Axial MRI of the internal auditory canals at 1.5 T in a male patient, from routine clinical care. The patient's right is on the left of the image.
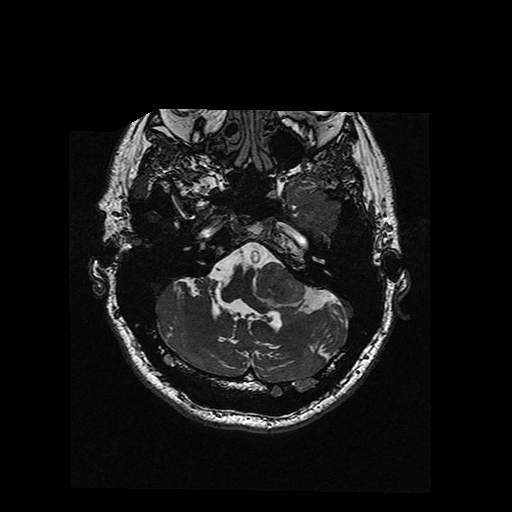
Slice 47 of 144, high-resolution T2-weighted (FIESTA) (0.4 mm spacing, numbered from below).
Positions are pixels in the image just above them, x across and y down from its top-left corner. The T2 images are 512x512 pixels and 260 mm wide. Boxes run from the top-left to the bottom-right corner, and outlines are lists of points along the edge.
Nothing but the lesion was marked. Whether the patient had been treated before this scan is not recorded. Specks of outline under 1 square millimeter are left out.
Vestibular schwannoma on the left, box x1=256, y1=262, x2=305, y2=305. Longest in-plane diameter 26 mm, perpendicular width 21 mm. Its signal is lower than that of CSF on this sequence.
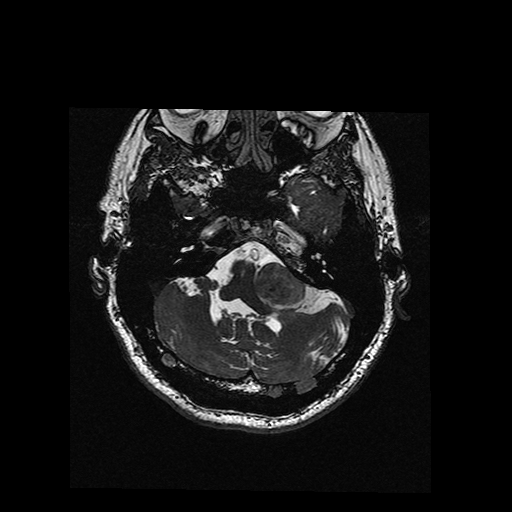
1.2 mm higher: slice 50/144.
The tumor on this image: box x1=254, y1=262, x2=305, y2=307. Longest in-plane diameter 27 mm, perpendicular width 22 mm.
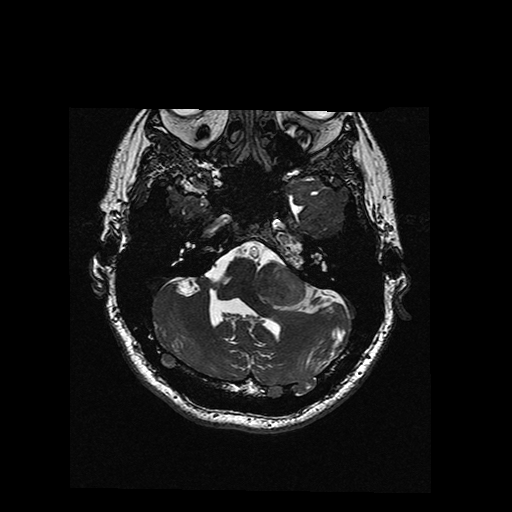
1.2 mm higher: slice 53/144.
The tumor on this image: box x1=253, y1=261, x2=306, y2=306. Longest in-plane diameter 28 mm, perpendicular width 23 mm. It is darker than the cerebrospinal fluid.
These levels pass through the lower part of a left vestibular schwannoma that spans 32 mm from bottom to top.